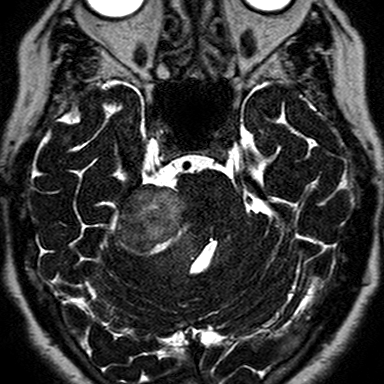
Axial MRI of the internal auditory canals at 1.5 T in a woman, from routine clinical care. The patient's right is on the left of the image.
Slice 58 of 90, high-resolution T2-weighted (DRIVE) (0.6 mm spacing, numbered from below).
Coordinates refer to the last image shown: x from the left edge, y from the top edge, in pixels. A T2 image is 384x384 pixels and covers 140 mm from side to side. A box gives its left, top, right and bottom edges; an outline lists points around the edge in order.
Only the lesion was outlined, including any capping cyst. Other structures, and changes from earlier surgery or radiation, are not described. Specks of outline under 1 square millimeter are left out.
There is a right-sided vestibular schwannoma, outline [187, 200], [170, 187], [157, 188], [152, 184], [137, 187], [112, 222], [114, 238], [131, 252], [150, 250], [167, 241], [184, 224], [190, 212]. It measures 30 x 23 mm on this slice (longest diameter and the width at right angles to it). It is darker than the cerebrospinal fluid.
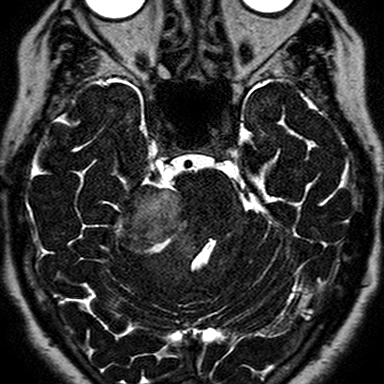
Slice 60 of 90, 1.2 mm higher.
Schwannoma, outline [176, 192], [159, 190], [150, 185], [132, 189], [131, 194], [122, 203], [123, 225], [119, 237], [121, 244], [129, 249], [142, 250], [164, 242], [170, 234], [175, 234], [182, 221], [188, 218], [186, 208]. It measures 28 x 23 mm on this slice (longest diameter and the width at right angles to it).
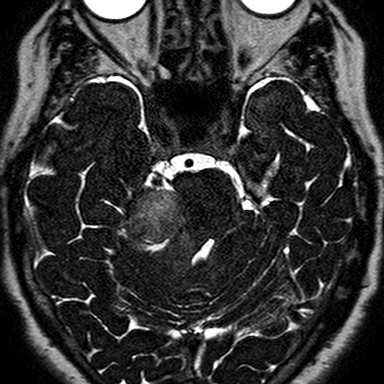
Slice 62 of 90, 1.2 mm higher.
Schwannoma, outline [177, 193], [146, 189], [137, 194], [128, 206], [127, 215], [123, 221], [129, 239], [144, 242], [147, 245], [167, 241], [171, 232], [185, 222], [185, 203]. It measures 24 x 20 mm on this slice (longest diameter and the width at right angles to it).
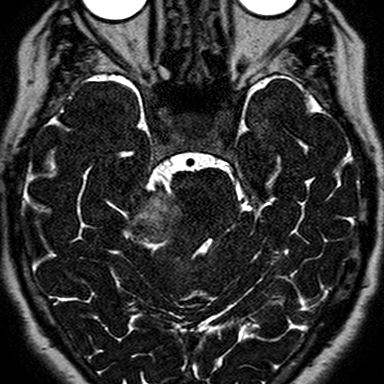
Slice 64 of 90, 1.2 mm higher.
Schwannoma, outline [165, 188], [157, 188], [155, 191], [142, 189], [134, 194], [129, 215], [129, 226], [136, 236], [149, 243], [162, 243], [168, 239], [181, 219], [180, 205], [167, 193]. It measures 21 x 20 mm on this slice (longest diameter and the width at right angles to it). Its signal is lower than that of CSF on this sequence.
These levels pass through the upper part of a right vestibular schwannoma that spans 32 mm from bottom to top.